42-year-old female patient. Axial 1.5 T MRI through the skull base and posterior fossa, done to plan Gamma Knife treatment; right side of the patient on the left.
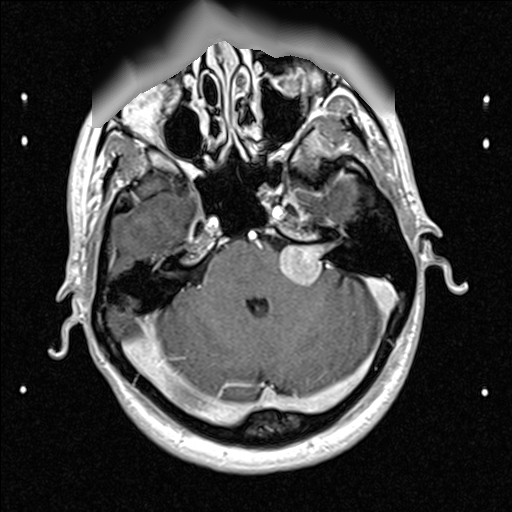
Post-gadolinium T1-weighted image, slice 39/120 from the bottom; slice spacing 1.5 mm.
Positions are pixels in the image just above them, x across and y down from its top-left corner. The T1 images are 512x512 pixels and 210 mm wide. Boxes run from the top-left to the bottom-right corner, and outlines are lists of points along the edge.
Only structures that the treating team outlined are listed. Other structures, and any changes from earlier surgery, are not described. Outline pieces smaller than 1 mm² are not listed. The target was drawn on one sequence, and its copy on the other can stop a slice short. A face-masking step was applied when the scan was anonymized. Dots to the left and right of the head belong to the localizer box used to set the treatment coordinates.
Vestibular schwannoma on the left, outline (279, 267), (280, 255), (289, 245), (324, 246), (325, 248), (324, 252), (319, 258), (322, 262), (321, 273), (309, 286), (292, 282), (285, 276). Longest in-plane diameter 20 mm, perpendicular width 19 mm. The lesion enhances fairly homogeneously.
This level passes through the upper part of the tumor, which is 15 mm tall in all.